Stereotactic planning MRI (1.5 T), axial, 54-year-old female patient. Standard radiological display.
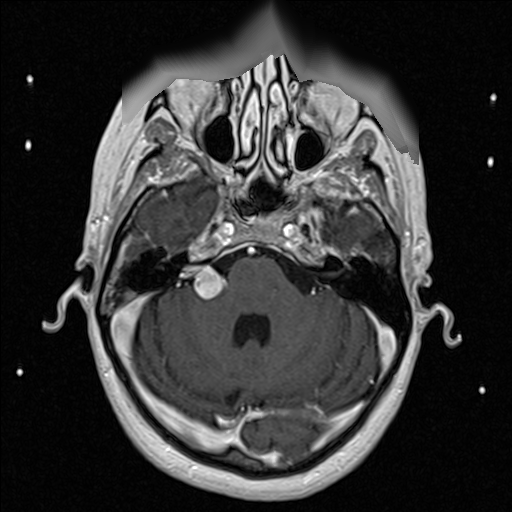
Contrast-enhanced T1-weighted 3D gradient-echo image, slice 50/120 from the bottom; slice spacing 1.5 mm.
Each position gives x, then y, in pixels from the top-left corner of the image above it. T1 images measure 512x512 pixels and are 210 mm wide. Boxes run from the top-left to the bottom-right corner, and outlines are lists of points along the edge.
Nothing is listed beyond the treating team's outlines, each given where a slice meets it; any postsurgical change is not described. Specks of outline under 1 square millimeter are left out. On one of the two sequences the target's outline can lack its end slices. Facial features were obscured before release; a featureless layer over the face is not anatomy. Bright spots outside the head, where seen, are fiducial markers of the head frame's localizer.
There is a right-sided vestibular schwannoma, outline (x=194, y=278), (x=200, y=271), (x=208, y=266), (x=213, y=268), (x=221, y=276), (x=224, y=285), (x=224, y=289), (x=220, y=294), (x=211, y=299), (x=204, y=299), (x=200, y=297), (x=194, y=291). It measures 14 x 13 mm on this slice (longest diameter and the width at right angles to it). The lesion enhances fairly homogeneously.
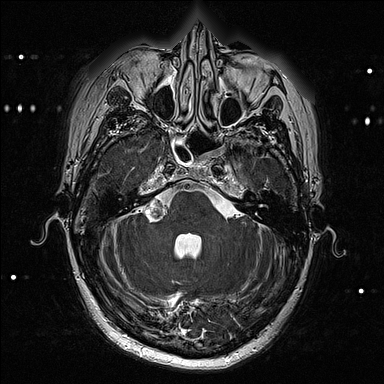
T2-weighted 3D turbo spin-echo image at about the same level (slice 11 of 40).
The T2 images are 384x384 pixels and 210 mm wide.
The tumor on this image: outline (x=166, y=210), (x=166, y=214), (x=163, y=218), (x=155, y=222), (x=149, y=220), (x=144, y=213), (x=145, y=205), (x=148, y=201), (x=154, y=198), (x=159, y=199), (x=163, y=203). It measures 13 x 12 mm on this slice (longest diameter and the width at right angles to it).
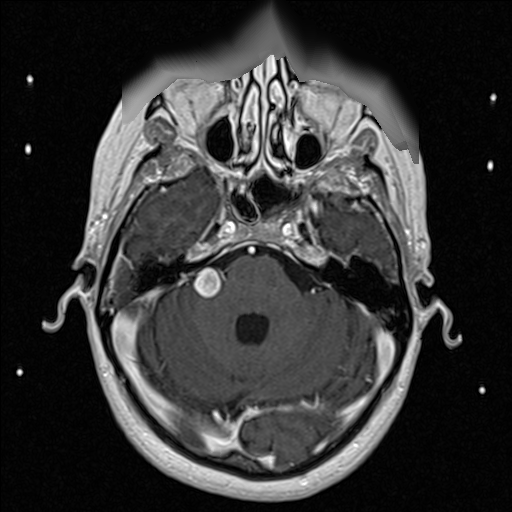
Slice 51 of 120, contrast-enhanced T1-weighted 3D gradient-echo.
The tumor on this image: outline (x=193, y=282), (x=197, y=273), (x=206, y=267), (x=213, y=268), (x=216, y=270), (x=222, y=281), (x=221, y=288), (x=218, y=294), (x=213, y=297), (x=207, y=299), (x=199, y=295), (x=193, y=287). It measures 13 x 12 mm on this slice (longest diameter and the width at right angles to it). The lesion enhances fairly homogeneously.
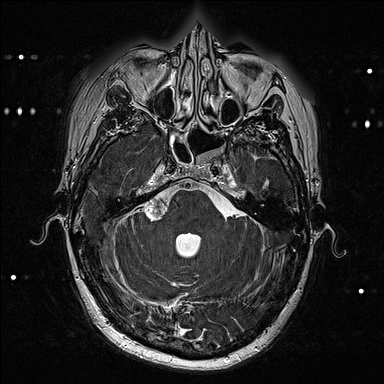
T2-weighted 3D turbo spin-echo image at about the same level (slice 12 of 40).
The tumor on this image: outline (x=163, y=216), (x=159, y=220), (x=155, y=221), (x=152, y=220), (x=148, y=218), (x=145, y=213), (x=147, y=204), (x=154, y=199), (x=160, y=200), (x=164, y=206), (x=165, y=210). It measures 12 x 11 mm on this slice (longest diameter and the width at right angles to it).
These levels pass through the upper part of the tumor, which is 16 mm tall in all.